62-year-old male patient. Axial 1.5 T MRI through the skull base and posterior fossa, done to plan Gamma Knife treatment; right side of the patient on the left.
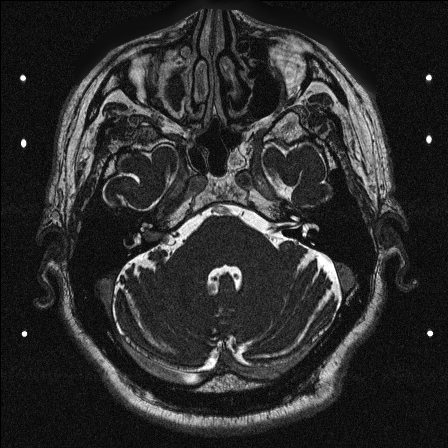
Slice 39 of 80, high-resolution T2-weighted (CISS) (1 mm spacing, numbered from below).
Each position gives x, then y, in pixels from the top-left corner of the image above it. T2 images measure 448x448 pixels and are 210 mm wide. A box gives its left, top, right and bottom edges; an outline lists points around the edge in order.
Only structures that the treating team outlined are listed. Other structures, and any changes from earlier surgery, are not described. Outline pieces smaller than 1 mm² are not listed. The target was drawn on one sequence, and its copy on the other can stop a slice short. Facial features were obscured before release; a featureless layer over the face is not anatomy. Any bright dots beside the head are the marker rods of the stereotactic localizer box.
Right vestibular schwannoma: outline (174, 242), (172, 244), (168, 245), (161, 242), (160, 239), (155, 241), (149, 240), (146, 239), (143, 235), (144, 233), (150, 231), (166, 233), (171, 235), (174, 239). Longest in-plane diameter 15 mm, perpendicular width 5.2 mm.
Cochlea on the right, box [140, 222, 153, 232].
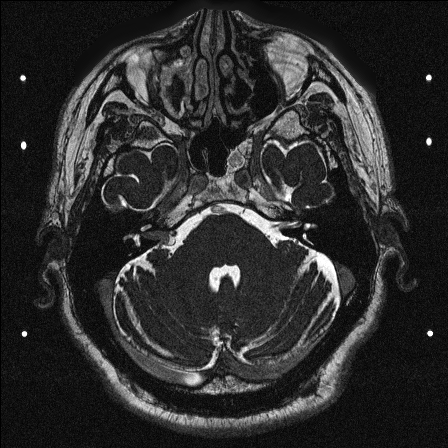
Slice 40 of 80, high-resolution T2-weighted (CISS).
Schwannoma, outline (175, 241), (171, 244), (161, 244), (159, 240), (144, 237), (142, 235), (142, 233), (152, 230), (164, 230), (171, 234), (174, 237). Longest in-plane diameter 16 mm, perpendicular width 6.4 mm.
Cochlea on the right, box [140, 224, 152, 232].
These levels pass through the middle part of the tumor, which is 7 mm tall in all.
Over all slices, the tumor's outline comes within 1 mm of the cochlea's.